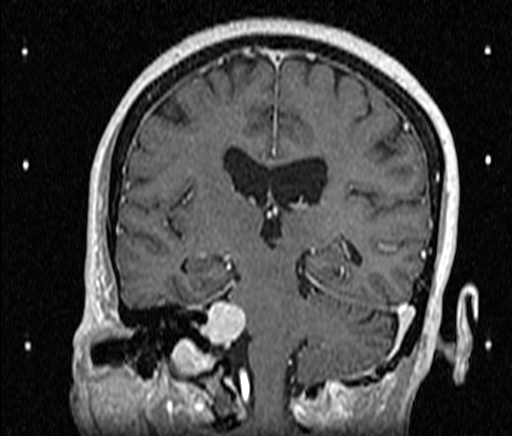
Stereotactic planning MRI (1.5 T), 66-year-old woman, reformatted in the coronal plane from axial slices. Superior is up; the patient's left is on the viewer's right.
Coronal view 1/3 (anterior first), T1-weighted with contrast.
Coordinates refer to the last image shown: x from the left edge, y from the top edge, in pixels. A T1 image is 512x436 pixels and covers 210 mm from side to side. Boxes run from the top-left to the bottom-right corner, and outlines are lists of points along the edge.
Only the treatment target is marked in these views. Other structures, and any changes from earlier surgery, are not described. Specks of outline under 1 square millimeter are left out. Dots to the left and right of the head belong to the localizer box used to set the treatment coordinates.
On the patient's right side there is a vestibular schwannoma (acoustic neuroma): box {"x1": 200, "y1": 302, "x2": 246, "y2": 345}. It measures 19 mm from side to side and 18 mm from top to bottom in this plane. Enhancement is strong and mostly uniform.
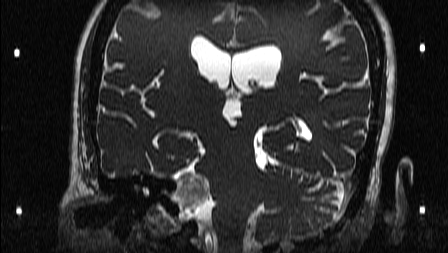
CISS, same coronal plane.
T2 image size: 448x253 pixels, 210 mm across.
Schwannoma, box {"x1": 170, "y1": 172, "x2": 210, "y2": 210}. It measures 19 mm from side to side and 18 mm from top to bottom in this plane. Compared with the bright fluid it appears gray.
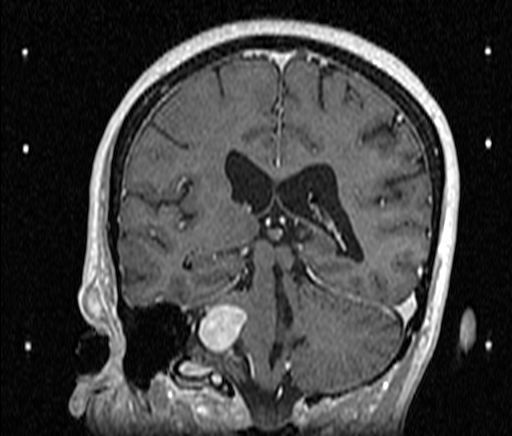
Coronal view 2/3 (anterior first), T1-weighted with contrast.
Schwannoma, box {"x1": 199, "y1": 306, "x2": 247, "y2": 353}. It measures 20 mm from side to side and 19 mm from top to bottom in this plane.
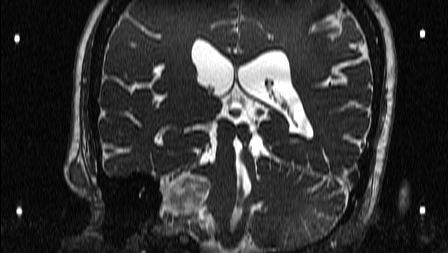
CISS, same coronal plane.
Schwannoma, box {"x1": 169, "y1": 176, "x2": 211, "y2": 217}. It measures 20 mm from side to side and 19 mm from top to bottom in this plane.
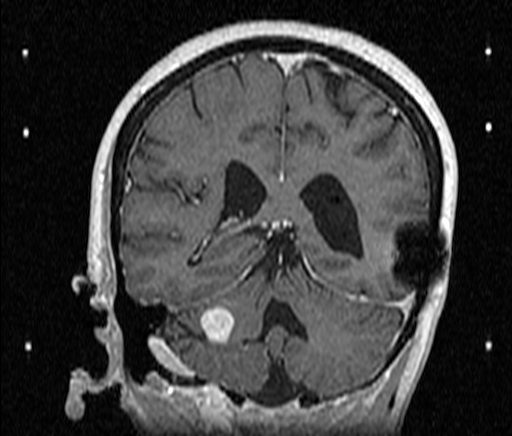
Coronal view 3/3 (anterior first), T1-weighted with contrast.
Schwannoma, box {"x1": 200, "y1": 306, "x2": 235, "y2": 343}. It measures 14 mm from side to side and 15 mm from top to bottom in this plane. It enhances strongly and fairly evenly.
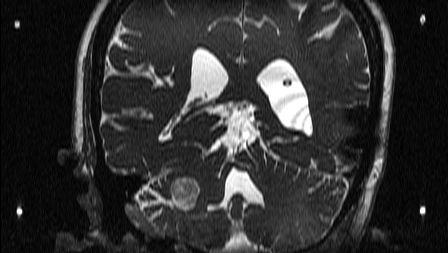
CISS, same coronal plane.
Schwannoma, box {"x1": 170, "y1": 176, "x2": 200, "y2": 208}. It measures 14 mm from side to side and 15 mm from top to bottom in this plane.
From the outlines on all axial T1 slices, the tumor spans 27 mm from side to side, 28 mm from front to back and 21 mm from bottom to top; its volume is 5.3 cm³.